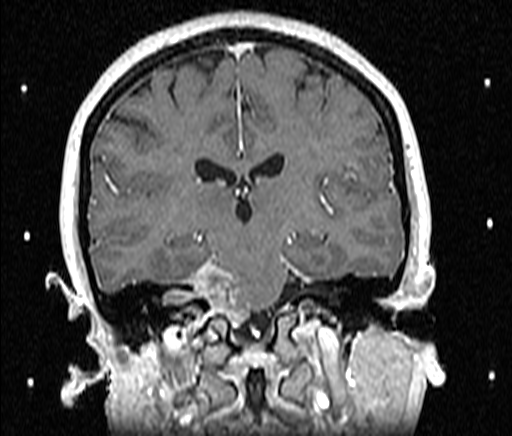
42-year-old female patient. Coronal views rebuilt from the axial 3D planning MRI (1.5 T), patient's right on the left.
Post-gadolinium T1-weighted, coronal plane 1 of 3, front to back.
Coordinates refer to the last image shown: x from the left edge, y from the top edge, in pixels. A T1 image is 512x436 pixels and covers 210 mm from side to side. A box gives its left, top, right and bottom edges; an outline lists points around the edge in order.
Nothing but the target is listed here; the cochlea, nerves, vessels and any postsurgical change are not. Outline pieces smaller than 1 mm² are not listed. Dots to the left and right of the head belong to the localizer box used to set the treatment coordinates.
On the patient's right side there is an acoustic neuroma (vestibular schwannoma): box {"x1": 163, "y1": 265, "x2": 249, "y2": 324}. It measures 35 mm from side to side and 24 mm from top to bottom in this plane. The enhancement is patchy, and part of the lesion stays darker.
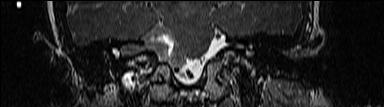
High-resolution T2-weighted, same coronal plane.
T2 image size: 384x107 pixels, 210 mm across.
Tumor: box {"x1": 121, "y1": 26, "x2": 186, "y2": 70}. It measures 36 mm from side to side and 24 mm from top to bottom in this plane.
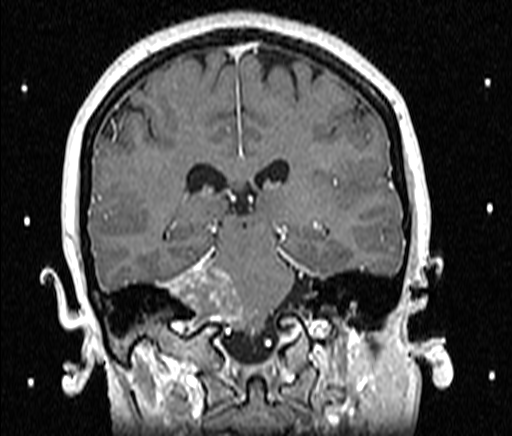
Post-gadolinium T1-weighted, coronal plane 2 of 3, front to back.
Tumor: box {"x1": 175, "y1": 262, "x2": 246, "y2": 324}. It measures 29 mm from side to side and 25 mm from top to bottom in this plane. It is bright after contrast.
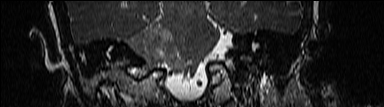
High-resolution T2-weighted, same coronal plane.
Tumor: box {"x1": 130, "y1": 24, "x2": 184, "y2": 70}. It measures 30 mm from side to side and 25 mm from top to bottom in this plane. It is darker than the cerebrospinal fluid.
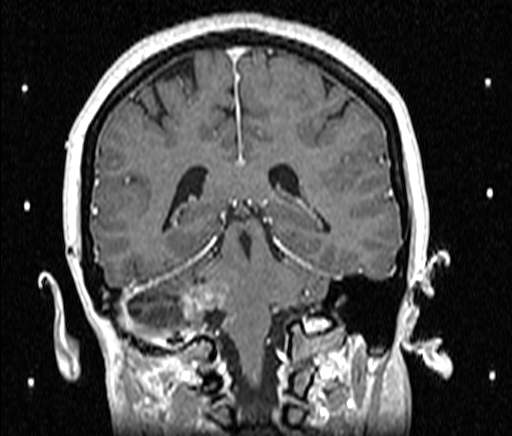
Post-gadolinium T1-weighted, coronal plane 3 of 3, front to back.
Tumor: 2 parts, box {"x1": 178, "y1": 281, "x2": 230, "y2": 320}; box {"x1": 226, "y1": 314, "x2": 235, "y2": 320}.
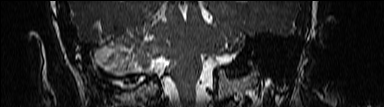
High-resolution T2-weighted, same coronal plane.
Tumor: 2 parts, box {"x1": 133, "y1": 38, "x2": 172, "y2": 67}; box {"x1": 169, "y1": 63, "x2": 175, "y2": 67}. Its signal is lower than that of CSF on this sequence.
Overall extent on T1: 36 mm transverse, 25 mm anteroposterior, 26 mm craniocaudal. Volume 7.3 cm³.